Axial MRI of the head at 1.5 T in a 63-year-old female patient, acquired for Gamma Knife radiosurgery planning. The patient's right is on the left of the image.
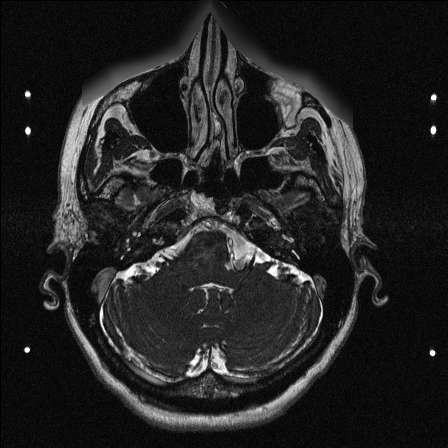
Heavily T2-weighted 3D CISS image, slice 29/80 from the bottom; slice spacing 1 mm.
FINDINGS:
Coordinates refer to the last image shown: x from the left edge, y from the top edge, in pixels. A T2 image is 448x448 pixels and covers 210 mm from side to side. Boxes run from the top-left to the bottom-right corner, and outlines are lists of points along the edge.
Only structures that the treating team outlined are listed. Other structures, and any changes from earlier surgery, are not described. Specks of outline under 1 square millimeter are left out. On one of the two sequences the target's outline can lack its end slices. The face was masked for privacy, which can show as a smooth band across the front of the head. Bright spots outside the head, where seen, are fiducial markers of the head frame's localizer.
Cochlea on the left, box {"left": 282, "top": 234, "right": 290, "bottom": 241}.
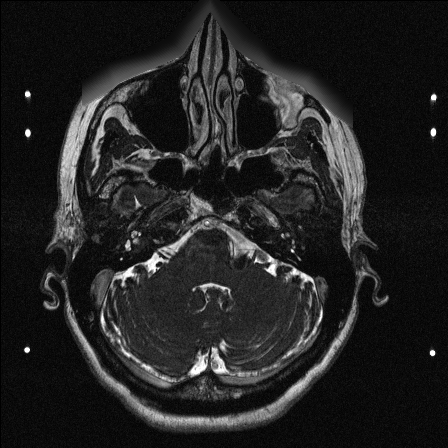
Slice 30 of 80, heavily T2-weighted 3D CISS.
Vestibular schwannoma (acoustic neuroma) on the left, outline [267,262], [264,263], [259,260], [255,254], [256,250], [262,249], [267,253], [268,255]. Longest in-plane diameter 7.5 mm, perpendicular width 5.3 mm. Its signal is lower than that of CSF on this sequence.
Cochlea on the left, 2 parts, box {"left": 281, "top": 233, "right": 284, "bottom": 238}; box {"left": 286, "top": 233, "right": 290, "bottom": 236}.
Summary:
These levels pass through the lower part of a left vestibular schwannoma (acoustic neuroma) that spans 10 mm from bottom to top.
The shortest distance from the tumor to the cochlea, over all slices, is 2.9 mm.